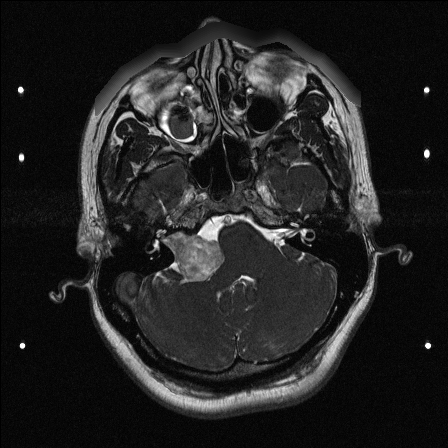
Axial MRI of the head at 1.5 T in a 34-year-old female patient, acquired for Gamma Knife radiosurgery planning. The patient's right is on the left of the image.
Slice 24 of 80, high-resolution T2-weighted (CISS) (1.5 mm spacing, numbered from below).
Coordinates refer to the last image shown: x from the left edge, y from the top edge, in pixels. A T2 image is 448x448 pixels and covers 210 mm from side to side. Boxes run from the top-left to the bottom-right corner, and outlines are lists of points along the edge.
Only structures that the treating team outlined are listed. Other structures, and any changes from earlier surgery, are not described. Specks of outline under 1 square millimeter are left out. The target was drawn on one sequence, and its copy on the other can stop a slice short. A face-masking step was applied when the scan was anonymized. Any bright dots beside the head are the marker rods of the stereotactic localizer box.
There is a right-sided vestibular schwannoma, box left=169, top=236, right=225, bottom=282. It measures 27 x 21 mm on this slice (longest diameter and the width at right angles to it). Its signal is lower than that of CSF on this sequence.
The right cochlea: box left=156, top=229, right=166, bottom=237.
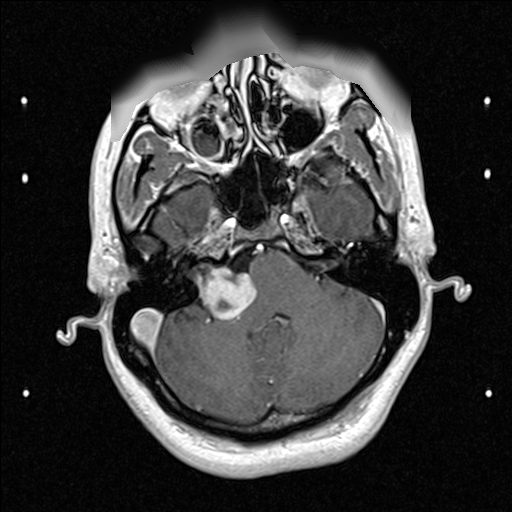
Nearly the same level, contrast-enhanced T1-weighted, slice 42/120.
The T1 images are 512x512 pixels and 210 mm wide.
The tumor on this image: box left=194, top=267, right=257, bottom=320. It measures 27 x 21 mm on this slice (longest diameter and the width at right angles to it). The enhancement is patchy, and part of the lesion stays darker.
The right cochlea: box left=179, top=260, right=190, bottom=269.
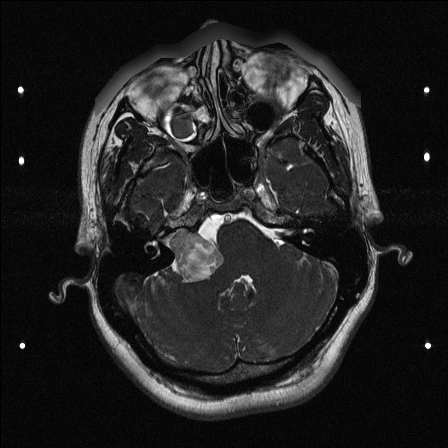
Slice 25 of 80, high-resolution T2-weighted (CISS).
The tumor on this image: box left=170, top=230, right=224, bottom=282. It measures 27 x 22 mm on this slice (longest diameter and the width at right angles to it). It is darker than the cerebrospinal fluid.
The right cochlea: box left=159, top=231, right=164, bottom=235.
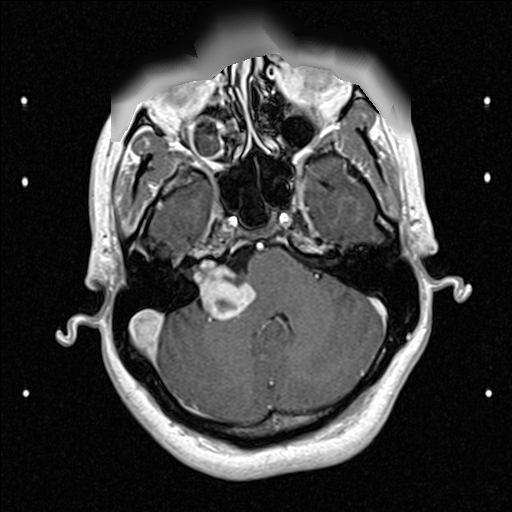
Nearly the same level, contrast-enhanced T1-weighted, slice 43/120.
The tumor on this image: box left=194, top=261, right=256, bottom=320. It measures 27 x 22 mm on this slice (longest diameter and the width at right angles to it).
Right vestibular schwannoma, 27 x 22 mm at its widest on T1, 28 mm craniocaudally; volume 6.6 cm³.
The shortest distance from the tumor to the cochlea, over all slices, is 4.2 mm.